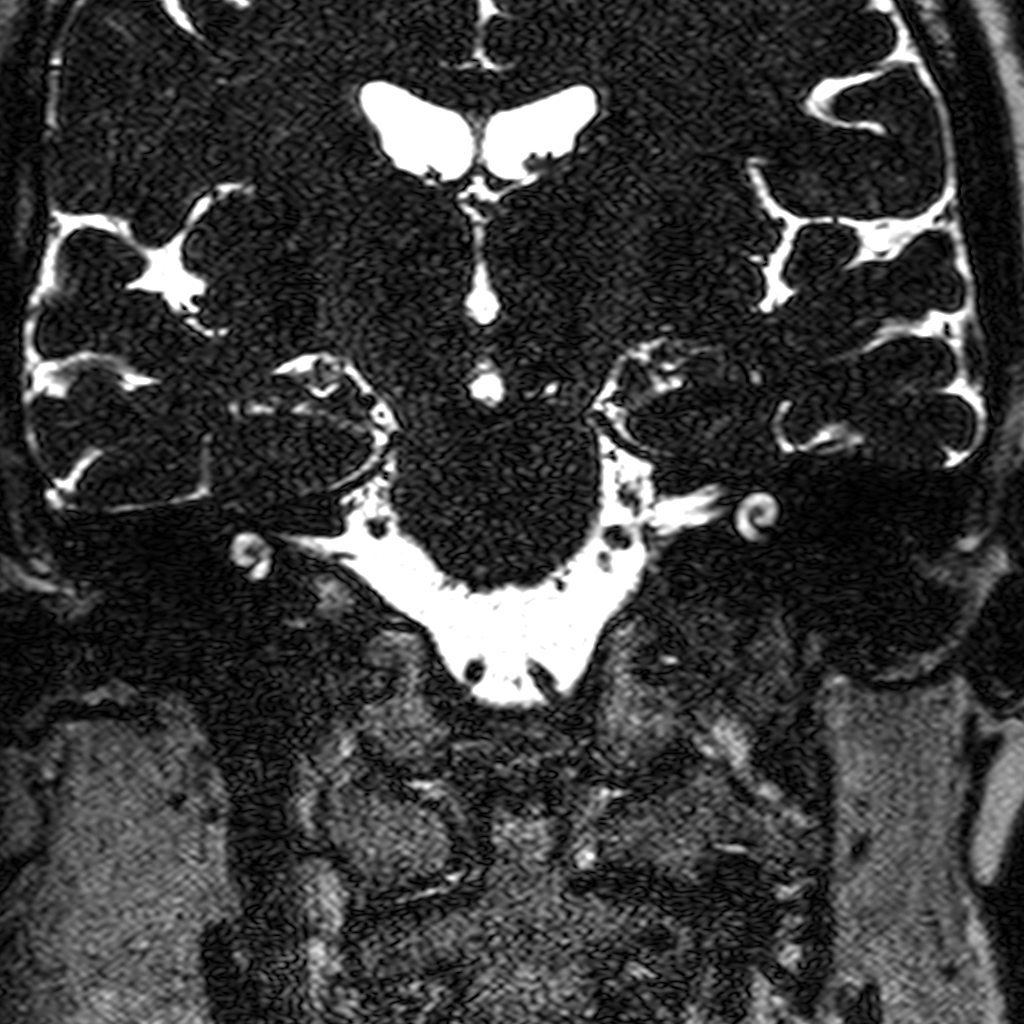
Coronal 1.5 T MRI through the temporal bones and posterior fossa of a man; standard radiological display.
Heavily T2-weighted, slice 31 of 70 (counted from the front, 0.6 mm apart).
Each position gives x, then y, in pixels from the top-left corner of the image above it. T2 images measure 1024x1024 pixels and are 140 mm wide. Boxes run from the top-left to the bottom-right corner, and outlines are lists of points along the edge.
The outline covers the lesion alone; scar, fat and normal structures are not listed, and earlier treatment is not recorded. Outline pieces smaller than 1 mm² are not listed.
There is a left-sided vestibular schwannoma (acoustic neuroma), 4 small parts within box {"x1": 606, "y1": 492, "x2": 673, "y2": 554}.
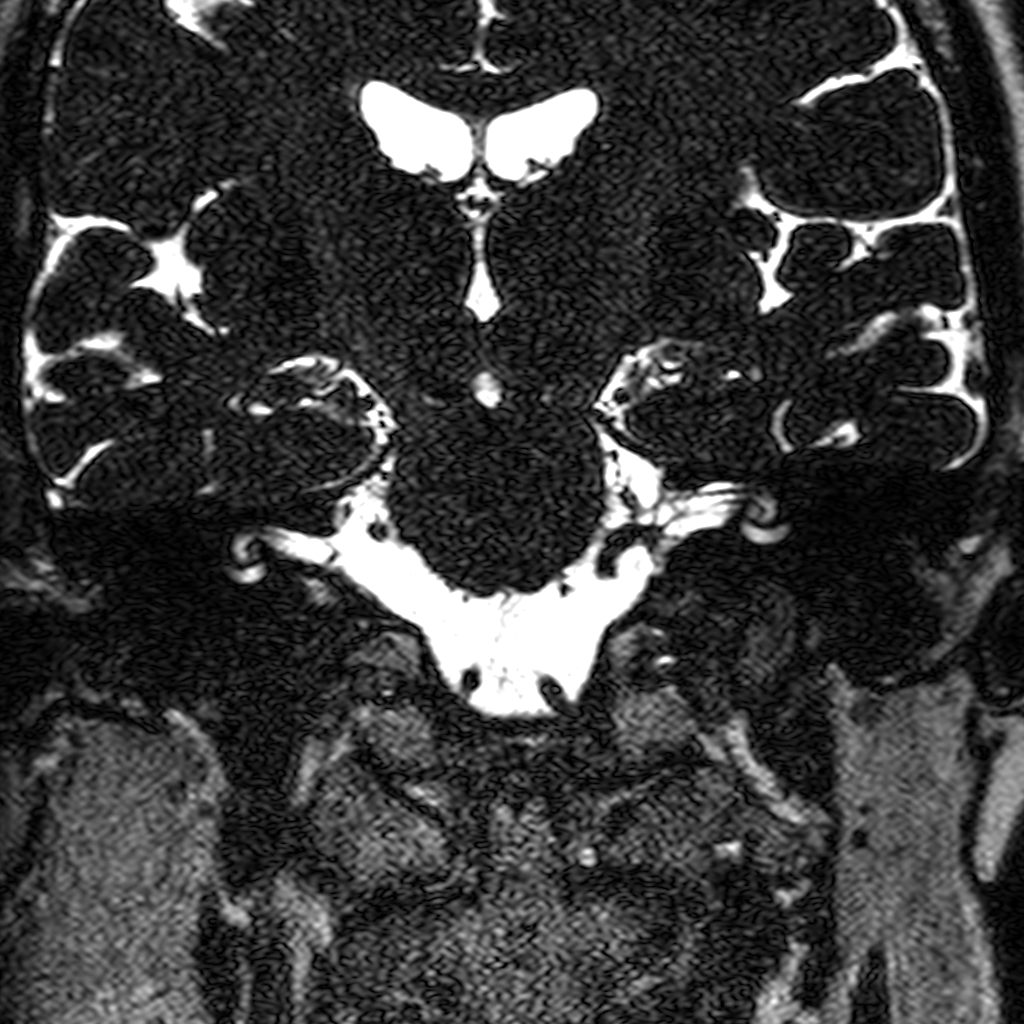
Slice 33 of 70.
Tumor: 2 parts, box {"x1": 596, "y1": 525, "x2": 676, "y2": 578}; box {"x1": 661, "y1": 490, "x2": 694, "y2": 502}.
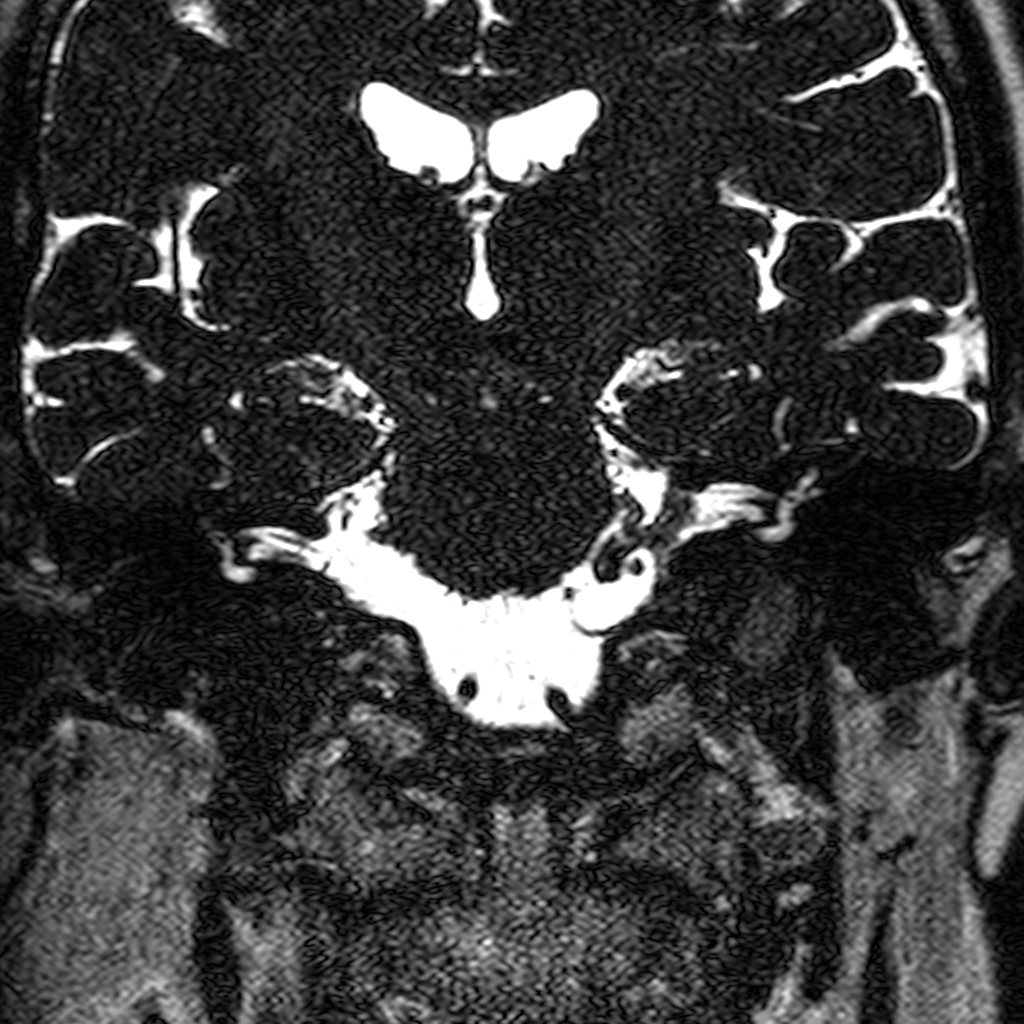
Slice 35 of 70.
Tumor: box {"x1": 594, "y1": 490, "x2": 697, "y2": 584}. It measures 19 x 8.8 mm on this slice (longest diameter and the width at right angles to it).
These levels pass through the front part of a left vestibular schwannoma (acoustic neuroma) that spans 20 mm from front to back.